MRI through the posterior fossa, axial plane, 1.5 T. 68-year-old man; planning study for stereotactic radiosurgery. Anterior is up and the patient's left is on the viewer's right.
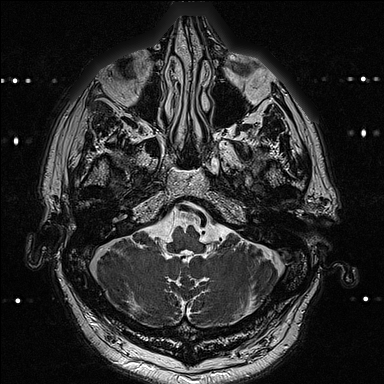
High-resolution T2-weighted, slice 21 of 40 (counted upward, 1.5 mm apart).
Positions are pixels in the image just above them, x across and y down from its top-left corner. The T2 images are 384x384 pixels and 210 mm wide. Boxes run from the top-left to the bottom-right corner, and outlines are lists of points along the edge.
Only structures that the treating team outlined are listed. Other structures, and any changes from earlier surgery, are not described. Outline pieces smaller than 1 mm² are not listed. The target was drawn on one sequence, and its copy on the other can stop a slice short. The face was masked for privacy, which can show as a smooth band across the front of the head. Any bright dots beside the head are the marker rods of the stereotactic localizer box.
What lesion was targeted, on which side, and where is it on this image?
Right vestibular schwannoma (acoustic neuroma): box [127, 222, 134, 226]. On this slice it is 3.7 mm along its longest axis and 1.9 mm across.
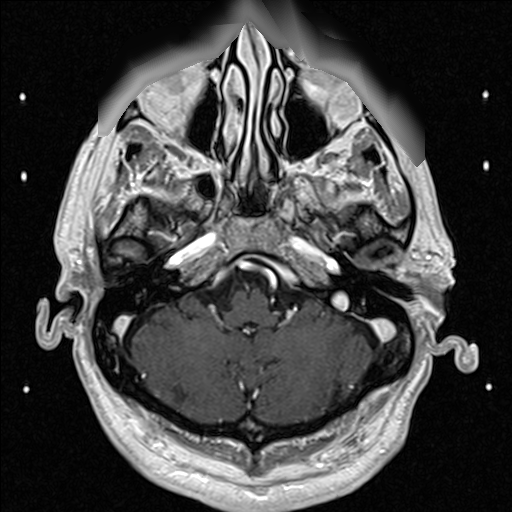
Post-gadolinium T1-weighted image at about the same level (slice 39 of 120).
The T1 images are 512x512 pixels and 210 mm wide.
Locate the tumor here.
Schwannoma, box [173, 288, 179, 290]. On this slice it is 2.4 mm along its longest axis and 0.7 mm across. It enhances and is brighter than brain. This slice clips the lower edge of the tumor.
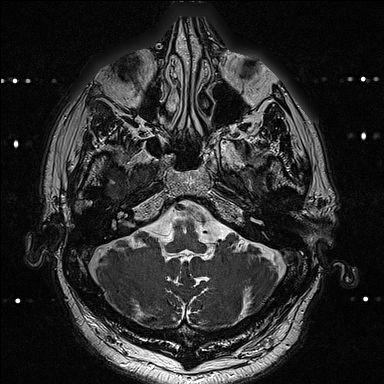
Slice 22 of 40, high-resolution T2-weighted.
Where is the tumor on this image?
Schwannoma, outline (137, 229), (132, 229), (125, 225), (124, 223), (119, 222), (119, 220), (123, 218), (138, 223). On this slice it is 11 mm along its longest axis and 3.9 mm across. It is darker than the cerebrospinal fluid.
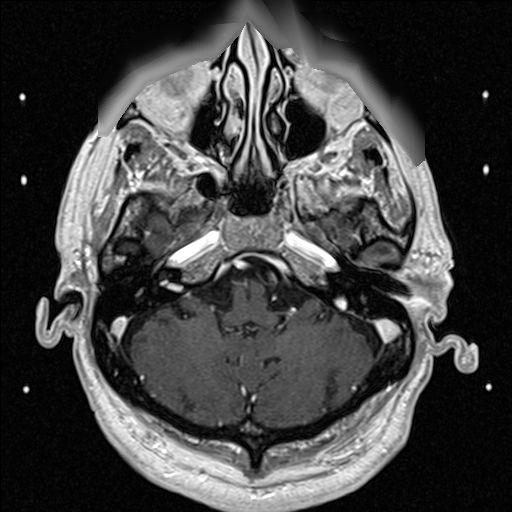
Post-gadolinium T1-weighted image at about the same level (slice 40 of 120).
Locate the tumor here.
Schwannoma, 2 parts, box [160, 280, 183, 292]; box [184, 292, 190, 298].
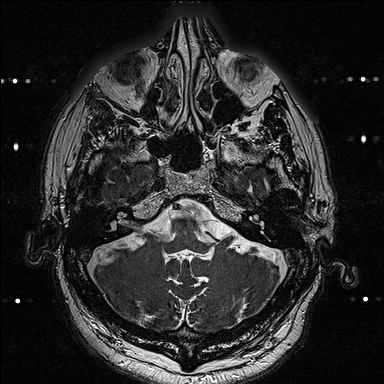
Slice 23 of 40, high-resolution T2-weighted.
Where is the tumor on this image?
Schwannoma, outline (143, 234), (135, 232), (131, 228), (119, 223), (119, 220), (123, 218), (135, 220), (143, 224). On this slice it is 15 mm along its longest axis and 6 mm across. Its signal is lower than that of CSF on this sequence.
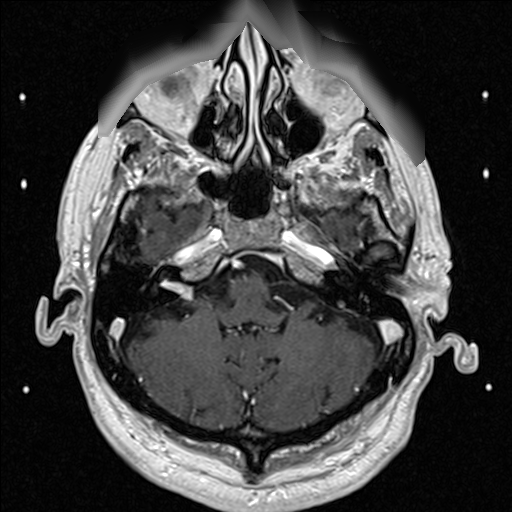
Post-gadolinium T1-weighted image at about the same level (slice 41 of 120).
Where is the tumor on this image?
Schwannoma, outline (160, 283), (165, 279), (171, 282), (180, 283), (192, 287), (193, 291), (192, 300), (189, 300), (181, 298), (179, 294), (160, 286). On this slice it is 15 mm along its longest axis and 5.8 mm across. The lesion enhances fairly homogeneously.
The tumor is at its widest on T1 slice 41: 15 x 5.8 mm. Over all slices it is 10 mm tall, with a volume of 0.41 cm³.